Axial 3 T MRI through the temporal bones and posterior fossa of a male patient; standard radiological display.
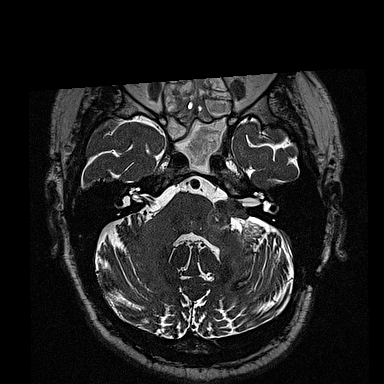
Slice 31 of 60, T2-weighted 3D SPACE (0.5 mm spacing, numbered from below).
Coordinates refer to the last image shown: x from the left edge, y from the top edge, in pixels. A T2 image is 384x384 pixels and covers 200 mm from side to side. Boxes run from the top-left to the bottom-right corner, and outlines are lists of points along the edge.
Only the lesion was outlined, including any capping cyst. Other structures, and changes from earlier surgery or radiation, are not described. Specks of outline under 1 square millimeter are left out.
On the patient's left side there is a vestibular schwannoma: box [208, 198, 248, 232]. It measures 22 x 17 mm on this slice (longest diameter and the width at right angles to it). Its signal is lower than that of CSF on this sequence.
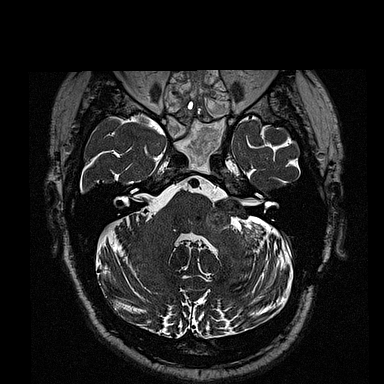
1 mm higher: slice 33/60.
The tumor on this image: box [206, 196, 247, 233]. It measures 24 x 17 mm on this slice (longest diameter and the width at right angles to it). Compared with the bright fluid it appears gray.
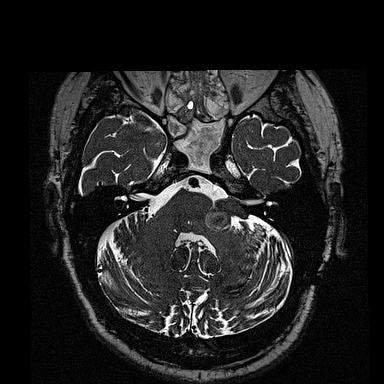
1 mm higher: slice 35/60.
The tumor on this image: box [205, 196, 248, 231]. It measures 23 x 16 mm on this slice (longest diameter and the width at right angles to it).
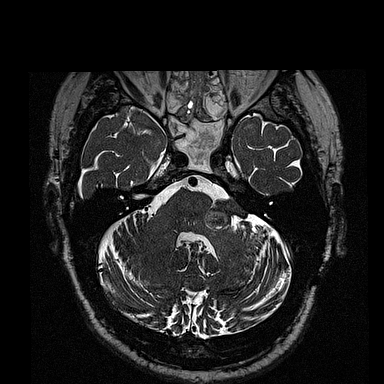
1 mm higher: slice 37/60.
The tumor on this image: box [205, 199, 248, 230]. It measures 23 x 16 mm on this slice (longest diameter and the width at right angles to it).
These levels pass through the middle part of a left vestibular schwannoma that spans 21 mm from bottom to top.